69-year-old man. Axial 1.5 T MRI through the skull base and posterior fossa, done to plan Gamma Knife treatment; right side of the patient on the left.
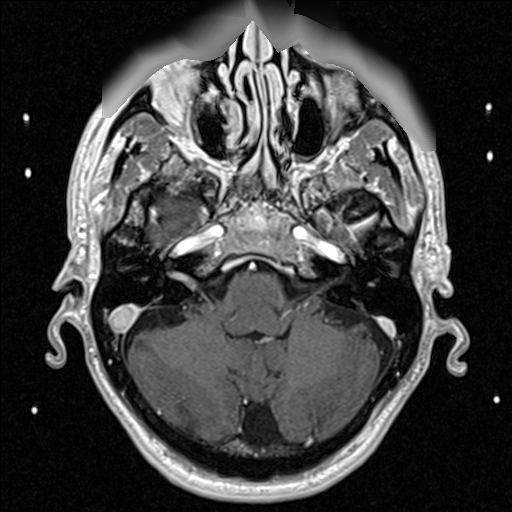
Contrast-enhanced T1-weighted 3D gradient-echo image, slice 34/120 from the bottom; slice spacing 1.5 mm.
FINDINGS:
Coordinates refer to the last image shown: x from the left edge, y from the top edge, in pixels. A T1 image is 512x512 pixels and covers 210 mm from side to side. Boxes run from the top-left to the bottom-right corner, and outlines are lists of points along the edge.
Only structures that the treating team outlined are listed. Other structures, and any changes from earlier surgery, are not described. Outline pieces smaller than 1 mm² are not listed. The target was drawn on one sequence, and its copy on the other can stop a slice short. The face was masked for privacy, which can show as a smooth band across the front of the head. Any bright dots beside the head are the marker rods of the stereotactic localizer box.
Vestibular schwannoma (acoustic neuroma) on the right, outline (170, 274), (174, 272), (180, 273), (187, 276), (193, 280), (196, 285), (196, 288), (193, 290), (192, 290), (186, 283), (170, 277). It measures 12 x 4.2 mm on this slice (longest diameter and the width at right angles to it). The lesion enhances. This is the lowest slice with a tumor outline.
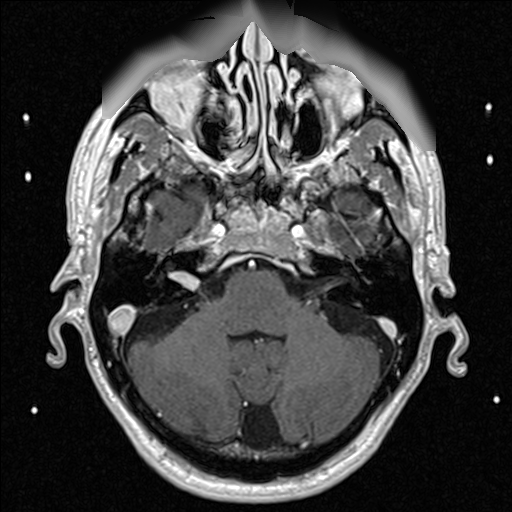
Slice 35 of 120, contrast-enhanced T1-weighted 3D gradient-echo.
Schwannoma, box [168, 271, 200, 291]. It measures 14 x 6.1 mm on this slice (longest diameter and the width at right angles to it). Enhancement is strong and mostly uniform.
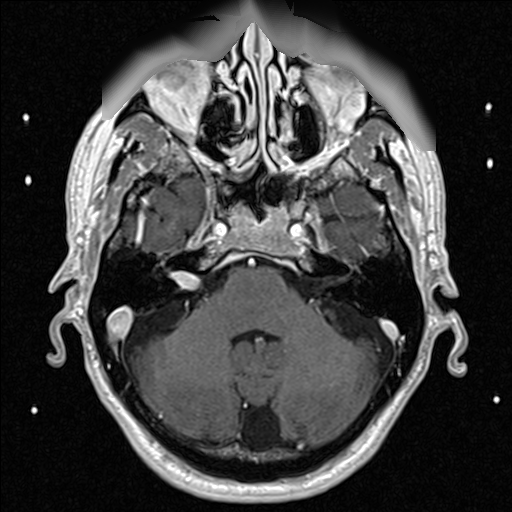
Slice 36 of 120, contrast-enhanced T1-weighted 3D gradient-echo.
Schwannoma, box [169, 271, 201, 290]. It measures 13 x 6.9 mm on this slice (longest diameter and the width at right angles to it).
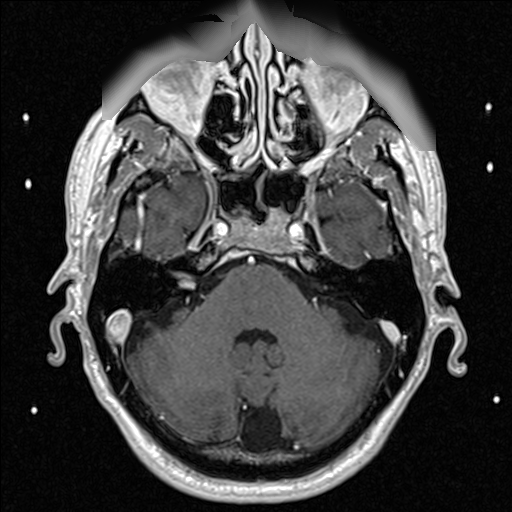
Slice 37 of 120, contrast-enhanced T1-weighted 3D gradient-echo.
Schwannoma, box [177, 273, 196, 289]. It measures 9.3 x 5.8 mm on this slice (longest diameter and the width at right angles to it). It enhances and is brighter than brain. This is the highest slice with a tumor outline.
Summary:
Right vestibular schwannoma (acoustic neuroma), 14 x 6.1 mm at its widest on T1, 6 mm craniocaudally; volume 0.29 cm³.